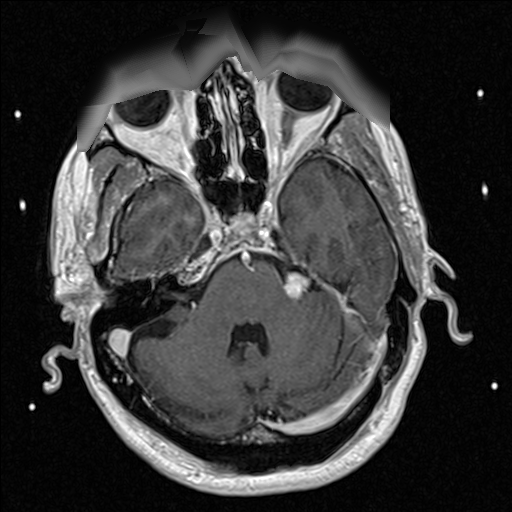
63-year-old male patient. Axial 1.5 T MRI through the skull base and posterior fossa, done to plan Gamma Knife treatment; right side of the patient on the left.
Contrast-enhanced T1-weighted 3D gradient-echo image, slice 43/120 from the bottom; slice spacing 1.5 mm.
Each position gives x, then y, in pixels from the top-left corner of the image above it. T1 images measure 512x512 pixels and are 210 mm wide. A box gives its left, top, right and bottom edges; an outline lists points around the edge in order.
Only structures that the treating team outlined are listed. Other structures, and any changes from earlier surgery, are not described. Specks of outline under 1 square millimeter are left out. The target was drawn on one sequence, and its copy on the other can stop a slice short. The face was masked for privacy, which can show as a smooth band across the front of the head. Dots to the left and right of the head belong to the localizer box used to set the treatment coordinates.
Left acoustic neuroma (vestibular schwannoma): outline (285, 293), (286, 282), (289, 273), (297, 273), (309, 280), (308, 286), (301, 292), (302, 295), (298, 299), (290, 298). Longest in-plane diameter 11 mm, perpendicular width 11 mm. Enhancement is strong and mostly uniform.
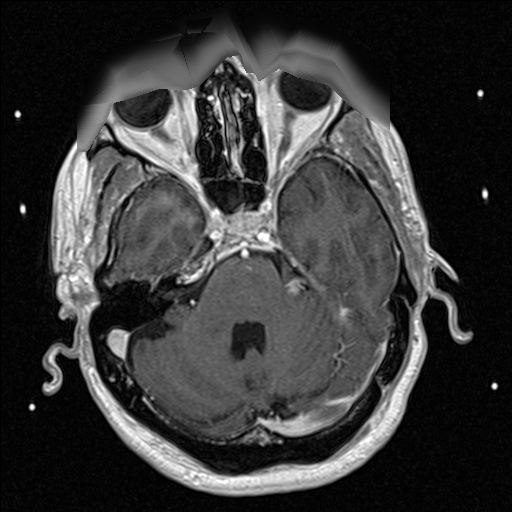
Next slice up, contrast-enhanced T1-weighted 3D gradient-echo (44 of 120).
The tumor on this image: box [290, 284, 299, 293]. Longest in-plane diameter 3.7 mm, perpendicular width 3.3 mm. It enhances and is brighter than brain. This is the highest slice with a tumor outline.
These levels pass through the upper part of a left acoustic neuroma (vestibular schwannoma) that spans 14 mm from bottom to top.